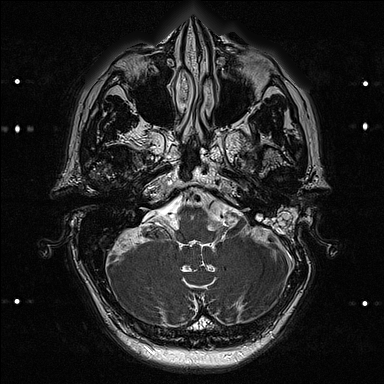
65-year-old woman. Axial 1.5 T MRI through the skull base and posterior fossa, done to plan Gamma Knife treatment; right side of the patient on the left.
High-resolution T2-weighted, slice 11 of 40 (counted upward, 1.5 mm apart).
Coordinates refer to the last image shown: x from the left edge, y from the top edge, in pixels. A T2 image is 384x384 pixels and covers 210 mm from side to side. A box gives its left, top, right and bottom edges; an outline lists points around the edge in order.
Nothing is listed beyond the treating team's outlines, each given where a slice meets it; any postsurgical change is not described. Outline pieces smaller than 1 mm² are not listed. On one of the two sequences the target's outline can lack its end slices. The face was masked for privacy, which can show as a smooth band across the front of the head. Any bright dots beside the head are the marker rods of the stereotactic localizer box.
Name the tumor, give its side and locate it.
Left vestibular schwannoma (acoustic neuroma): outline (x=240, y=216), (x=237, y=223), (x=233, y=226), (x=227, y=226), (x=224, y=224), (x=224, y=221), (x=226, y=213), (x=229, y=209), (x=237, y=213). Longest in-plane diameter 9.6 mm, perpendicular width 9.3 mm.
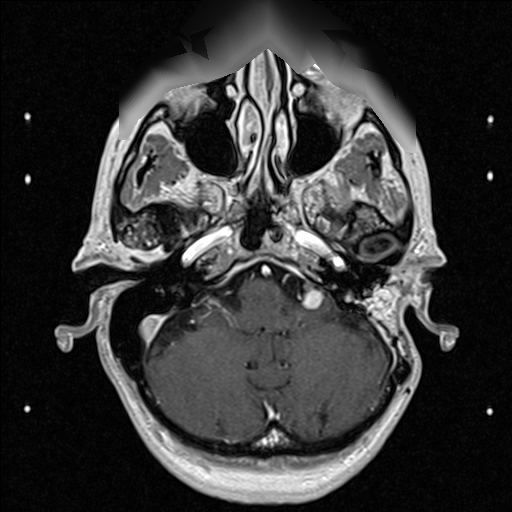
The matching post-gadolinium T1-weighted slice (33 of 120).
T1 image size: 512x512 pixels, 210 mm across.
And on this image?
The tumor on this image: outline (x=314, y=309), (x=307, y=309), (x=303, y=306), (x=303, y=302), (x=305, y=292), (x=310, y=287), (x=321, y=292), (x=324, y=297), (x=320, y=306). Longest in-plane diameter 9.4 mm, perpendicular width 8.7 mm. The lesion enhances.
This level passes through the lower part of the tumor, which is 24 mm tall in all.